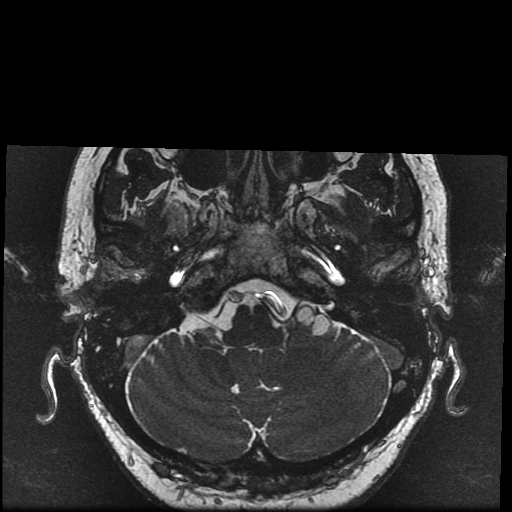
Routine clinical MRI of the inner ear region (axial, 1.5 T), woman; right side of the patient on the left.
Heavily T2-weighted 3D FIESTA, slice 14 of 64 (counted upward, 0.5 mm apart).
FINDINGS:
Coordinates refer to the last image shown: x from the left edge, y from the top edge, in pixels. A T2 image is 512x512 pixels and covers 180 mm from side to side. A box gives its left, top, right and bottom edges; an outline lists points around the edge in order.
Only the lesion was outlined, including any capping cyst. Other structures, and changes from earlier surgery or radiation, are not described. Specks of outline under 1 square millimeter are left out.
There is a left-sided vestibular schwannoma (acoustic neuroma), outline (x=297, y=310), (x=296, y=321), (x=304, y=325), (x=305, y=327), (x=309, y=327), (x=311, y=329), (x=311, y=334), (x=313, y=336), (x=323, y=337), (x=330, y=332), (x=329, y=318), (x=324, y=316), (x=322, y=313), (x=313, y=311), (x=311, y=307), (x=302, y=307). It measures 14 x 8.4 mm on this slice (longest diameter and the width at right angles to it). It is darker than the cerebrospinal fluid.
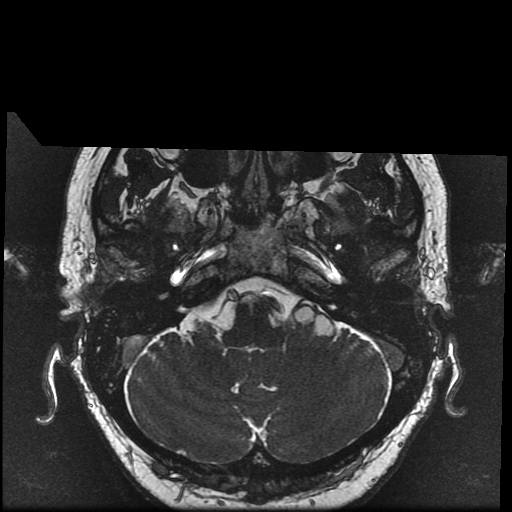
1 mm higher: slice 16/64.
Schwannoma, outline (x=296, y=309), (x=295, y=317), (x=299, y=323), (x=311, y=327), (x=313, y=329), (x=313, y=333), (x=317, y=336), (x=325, y=336), (x=327, y=338), (x=334, y=338), (x=336, y=336), (x=336, y=326), (x=325, y=312), (x=317, y=311), (x=310, y=304), (x=302, y=304). It measures 17 x 8.5 mm on this slice (longest diameter and the width at right angles to it).
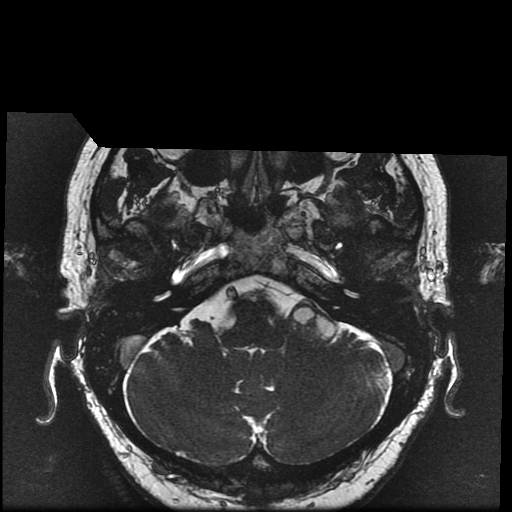
1 mm higher: slice 18/64.
Schwannoma, outline (x=297, y=302), (x=288, y=316), (x=289, y=330), (x=305, y=343), (x=323, y=341), (x=329, y=344), (x=338, y=333), (x=338, y=324), (x=332, y=321), (x=313, y=301), (x=303, y=299). It measures 18 x 15 mm on this slice (longest diameter and the width at right angles to it).
Impression:
These levels pass through the lower part of the tumor, which is 23 mm tall in all.